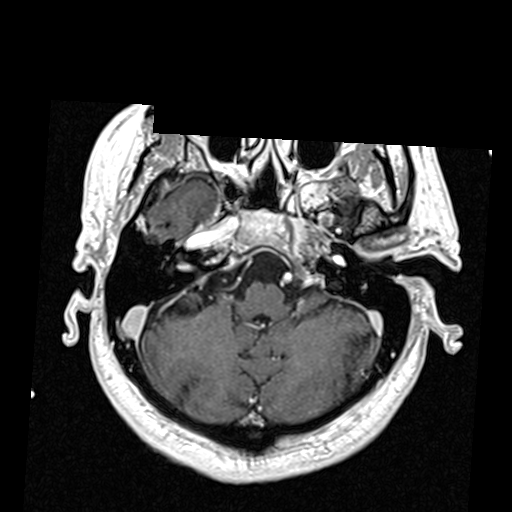
Routine MRI of the internal auditory meatuses and cerebellopontine angles, axial plane, 1.5 T, man. The patient's left is on the viewer's right.
Slice 31 of 120, contrast-enhanced T1-weighted (1.5 mm spacing, numbered from below).
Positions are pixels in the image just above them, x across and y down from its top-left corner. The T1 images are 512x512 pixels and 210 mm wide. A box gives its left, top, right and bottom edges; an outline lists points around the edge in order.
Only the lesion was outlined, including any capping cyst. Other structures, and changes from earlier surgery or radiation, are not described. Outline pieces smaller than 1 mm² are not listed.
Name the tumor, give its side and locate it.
Right vestibular schwannoma: box (x1=176 y1=262 x2=193 y2=272). Longest in-plane diameter 7.3 mm, perpendicular width 4.4 mm. It enhances and is brighter than brain. This slice clips the lower edge of the tumor.
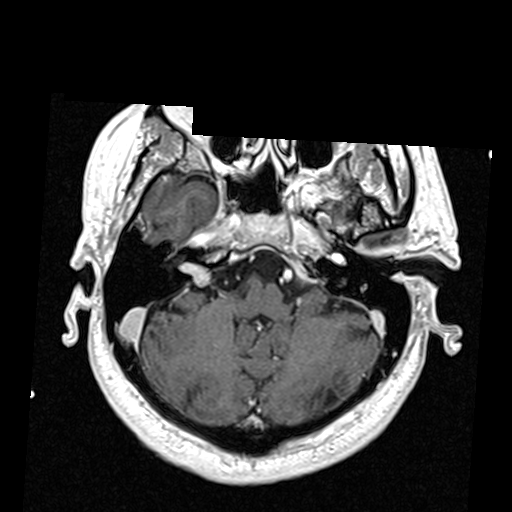
1.5 mm higher: slice 32/120.
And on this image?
Tumor: box (x1=178 y1=262 x2=212 y2=288). Longest in-plane diameter 15 mm, perpendicular width 9.1 mm. Enhancement is strong and mostly uniform.
The tumor is at its widest on slice 32: 15 x 9.1 mm. Over all slices it is 9 mm tall, with a volume of 0.58 cm³.